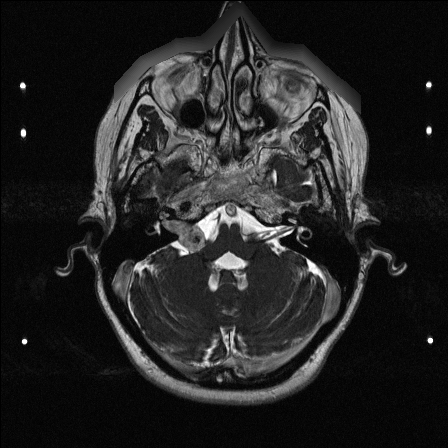
MRI through the posterior fossa, axial plane, 1.5 T. 57-year-old female patient; planning study for stereotactic radiosurgery. Anterior is up and the patient's left is on the viewer's right.
Heavily T2-weighted 3D CISS image, slice 29/80 from the bottom; slice spacing 1.5 mm.
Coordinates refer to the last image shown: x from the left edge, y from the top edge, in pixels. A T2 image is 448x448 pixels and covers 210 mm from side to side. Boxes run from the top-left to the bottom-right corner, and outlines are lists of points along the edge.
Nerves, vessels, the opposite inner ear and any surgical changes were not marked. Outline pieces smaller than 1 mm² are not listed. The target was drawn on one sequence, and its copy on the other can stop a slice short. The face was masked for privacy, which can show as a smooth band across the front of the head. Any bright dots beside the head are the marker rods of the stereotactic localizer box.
Right vestibular schwannoma: outline [203, 247], [196, 251], [188, 251], [180, 243], [177, 234], [171, 231], [168, 226], [170, 222], [172, 221], [184, 222], [201, 230], [206, 239]. Longest in-plane diameter 20 mm, perpendicular width 12 mm. It is darker than the cerebrospinal fluid.
Cochlea on the right, box left=159, top=211, right=170, bottom=220.
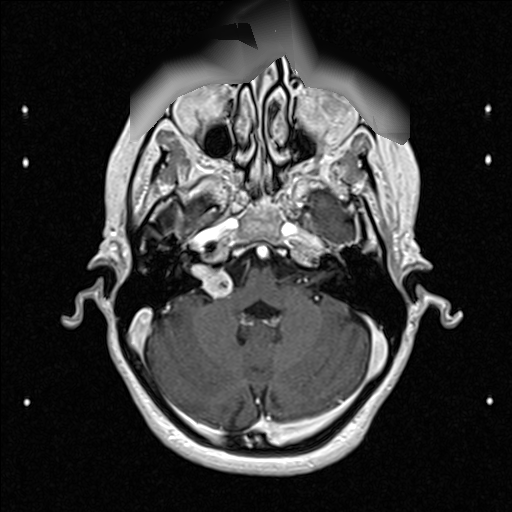
Contrast-enhanced T1-weighted 3D gradient-echo image at about the same level (slice 35 of 120).
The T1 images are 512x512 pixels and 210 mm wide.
Tumor: outline [193, 266], [205, 266], [227, 273], [233, 283], [231, 293], [224, 298], [213, 298], [204, 289], [202, 280], [192, 272], [191, 270]. Longest in-plane diameter 19 mm, perpendicular width 12 mm. It is bright after contrast.
Cochlea on the right, box left=180, top=253, right=192, bottom=262.
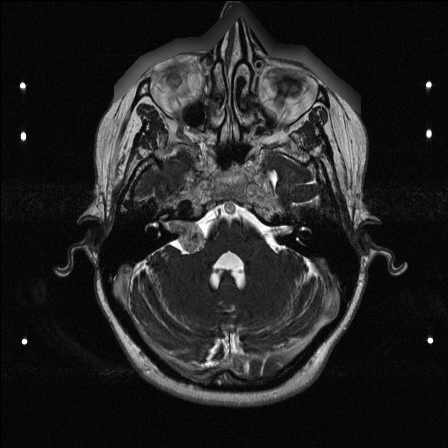
Next slice up, heavily T2-weighted 3D CISS (30 of 80).
Tumor: outline [203, 248], [192, 253], [186, 251], [181, 245], [178, 233], [172, 232], [169, 229], [168, 227], [169, 222], [172, 221], [192, 221], [197, 224], [203, 233], [206, 240]. Longest in-plane diameter 20 mm, perpendicular width 13 mm.
Cochlea on the right, box left=160, top=214, right=169, bottom=220.
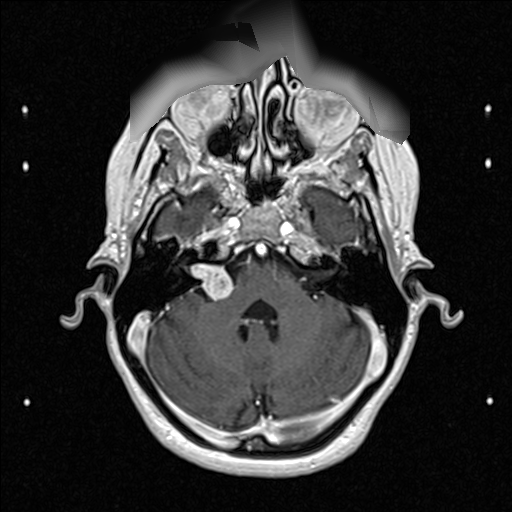
Contrast-enhanced T1-weighted 3D gradient-echo image at about the same level (slice 36 of 120).
Tumor: outline [192, 266], [196, 264], [221, 267], [231, 279], [234, 287], [230, 295], [227, 298], [217, 301], [212, 299], [205, 292], [201, 279], [195, 277], [192, 274]. Longest in-plane diameter 20 mm, perpendicular width 13 mm. The lesion enhances.
Cochlea on the right, box left=181, top=256, right=192, bottom=263.
These levels pass through the middle part of the tumor, which is 12 mm tall in all.
The shortest distance from the tumor to the cochlea, over all slices, is 2.3 mm.